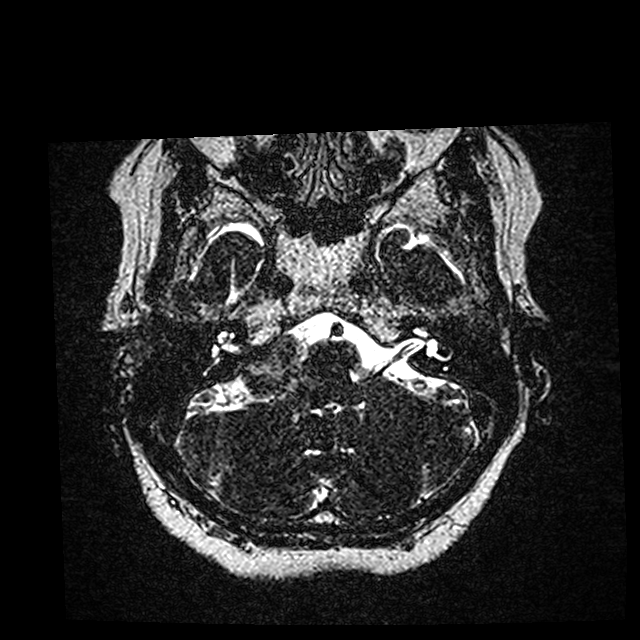
Routine MRI of the internal auditory meatuses and cerebellopontine angles, axial plane, 1.5 T, woman. The patient's left is on the viewer's right.
Heavily T2-weighted, slice 36 of 72 (counted upward, 0.6 mm apart).
FINDINGS:
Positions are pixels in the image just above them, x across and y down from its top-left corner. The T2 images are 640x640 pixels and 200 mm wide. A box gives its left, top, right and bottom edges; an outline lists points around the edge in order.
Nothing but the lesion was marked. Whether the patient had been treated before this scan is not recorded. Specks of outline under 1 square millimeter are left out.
On the patient's right side there is a vestibular schwannoma (acoustic neuroma): box left=240, top=336, right=298, bottom=398. It measures 22 x 18 mm on this slice (longest diameter and the width at right angles to it). Compared with the bright fluid it appears gray.
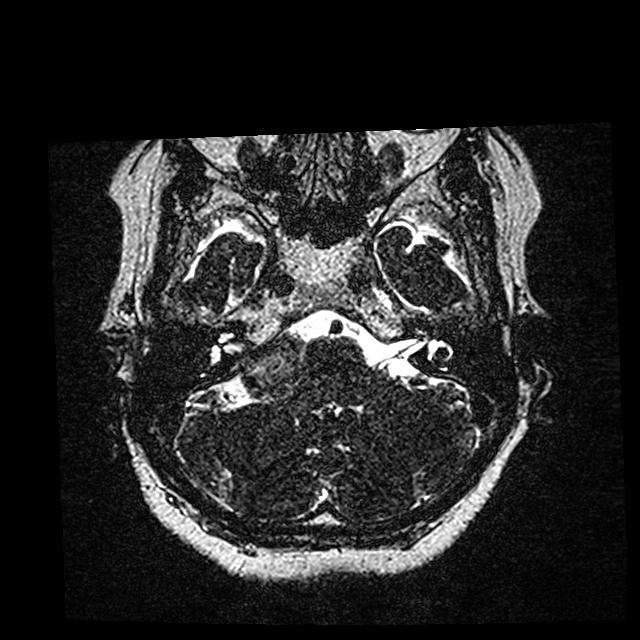
1.2 mm higher: slice 38/72.
Schwannoma, box left=236, top=335, right=308, bottom=400. It measures 24 x 22 mm on this slice (longest diameter and the width at right angles to it). Its signal is lower than that of CSF on this sequence.
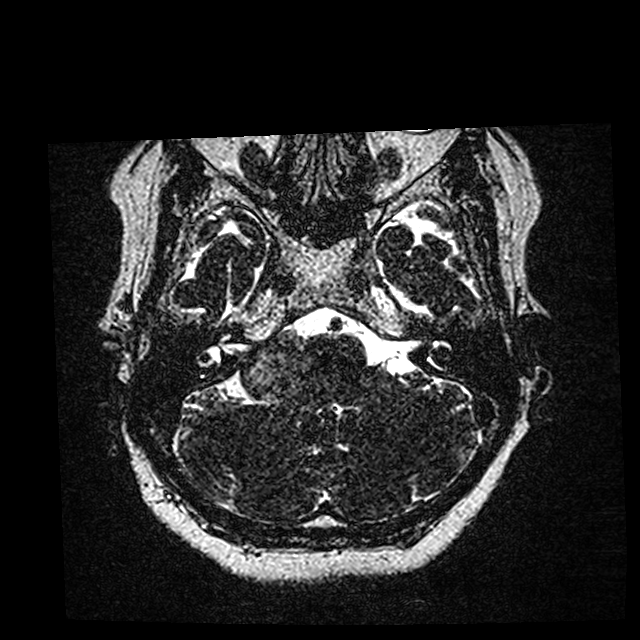
1.2 mm higher: slice 40/72.
Schwannoma, box left=235, top=328, right=317, bottom=402. It measures 26 x 24 mm on this slice (longest diameter and the width at right angles to it).
IMPRESSION:
These levels pass through the lower part of a right vestibular schwannoma (acoustic neuroma) that spans 20 mm from bottom to top.